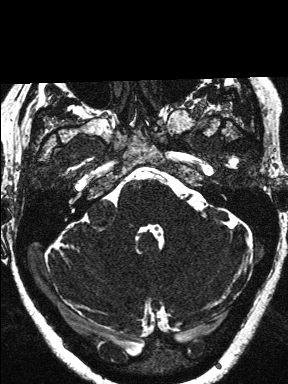
Routine clinical MRI of the inner ear region (axial, 1.5 T), female patient; right side of the patient on the left.
CISS, slice 28 of 64 (counted upward, 0.7 mm apart).
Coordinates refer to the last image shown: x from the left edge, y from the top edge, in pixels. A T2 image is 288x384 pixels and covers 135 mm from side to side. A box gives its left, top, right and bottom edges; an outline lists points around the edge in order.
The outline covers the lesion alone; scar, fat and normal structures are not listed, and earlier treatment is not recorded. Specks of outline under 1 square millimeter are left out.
Vestibular schwannoma on the right, outline (109 200), (106 200), (106 199), (98 200), (89 207), (87 216), (91 226), (97 227), (97 228), (104 228), (104 227), (110 226), (112 222), (114 222), (116 218), (116 209), (114 204). On this slice it is 15 mm along its longest axis and 14 mm across. Its signal is lower than that of CSF on this sequence.
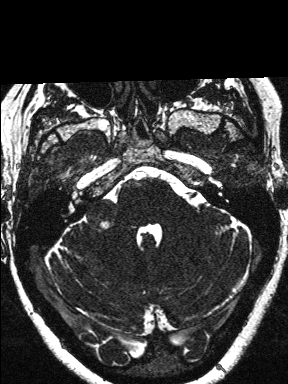
1.4 mm higher: slice 30/64.
The tumor on this image: outline (110 199), (101 199), (94 202), (80 202), (80 205), (85 205), (86 207), (86 217), (88 224), (96 231), (106 231), (117 222), (117 219), (119 217), (119 209), (117 205). On this slice it is 20 mm along its longest axis and 16 mm across.
These levels pass through the lower part of a right vestibular schwannoma that spans 15 mm from bottom to top.